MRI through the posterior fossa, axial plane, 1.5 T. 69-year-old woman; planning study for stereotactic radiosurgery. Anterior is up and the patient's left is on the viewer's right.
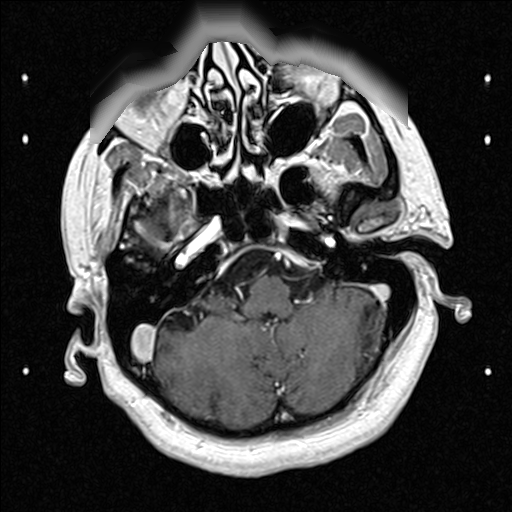
T1-weighted with contrast, slice 31 of 120 (counted upward, 1.5 mm apart).
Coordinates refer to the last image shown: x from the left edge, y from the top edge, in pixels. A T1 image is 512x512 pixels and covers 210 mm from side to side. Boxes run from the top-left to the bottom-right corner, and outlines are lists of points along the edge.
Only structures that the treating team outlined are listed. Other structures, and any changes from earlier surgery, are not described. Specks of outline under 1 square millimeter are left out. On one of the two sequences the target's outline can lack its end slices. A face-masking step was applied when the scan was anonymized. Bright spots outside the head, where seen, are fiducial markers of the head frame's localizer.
Cochlea on the right, box (x1=168 y1=274 x2=178 y2=285).
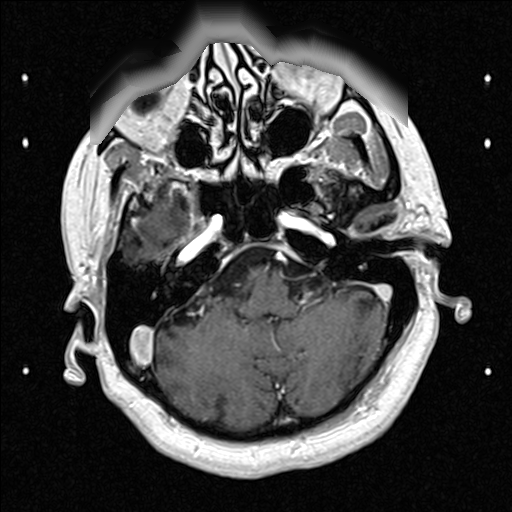
Next slice up, T1-weighted with contrast (32 of 120).
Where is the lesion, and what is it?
Right vestibular schwannoma (acoustic neuroma): box (x1=195 y1=285 x2=206 y2=296). It measures 5.6 x 3.1 mm on this slice (longest diameter and the width at right angles to it). The tumor's outline begins on this slice and continues upward.
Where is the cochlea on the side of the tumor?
Cochlea on the right, box (x1=174 y1=273 x2=178 y2=279).
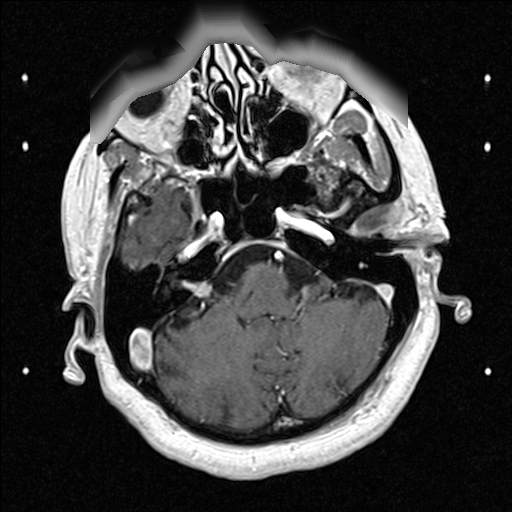
Next slice up, T1-weighted with contrast (33 of 120).
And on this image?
Schwannoma, box (x1=182 y1=280 x2=212 y2=297). It measures 13 x 6.4 mm on this slice (longest diameter and the width at right angles to it). It is bright after contrast.
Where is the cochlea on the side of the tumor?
Cochlea on the right, 2 parts, box (x1=166 y1=272 x2=173 y2=281); box (x1=174 y1=272 x2=178 y2=277).
These levels pass through the lower part of the tumor, which is 10 mm tall in all.
The shortest distance from the tumor to the cochlea, over all slices, is 3 mm.